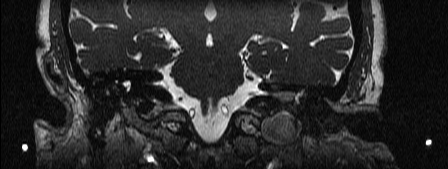
54-year-old woman. Coronal views rebuilt from the axial 3D planning MRI (1.5 T), patient's right on the left.
Coronal view, thin-slice T2-weighted CISS.
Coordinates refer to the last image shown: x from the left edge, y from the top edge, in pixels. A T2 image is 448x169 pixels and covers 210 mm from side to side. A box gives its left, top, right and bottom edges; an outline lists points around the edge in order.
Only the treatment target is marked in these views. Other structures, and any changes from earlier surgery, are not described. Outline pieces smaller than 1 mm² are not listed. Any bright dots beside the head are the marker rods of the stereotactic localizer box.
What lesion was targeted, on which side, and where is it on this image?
Acoustic neuroma (vestibular schwannoma) on the left, box (x1=273 y1=91 x2=295 y2=101). It measures 10 mm from side to side and 4.7 mm from top to bottom in this plane.
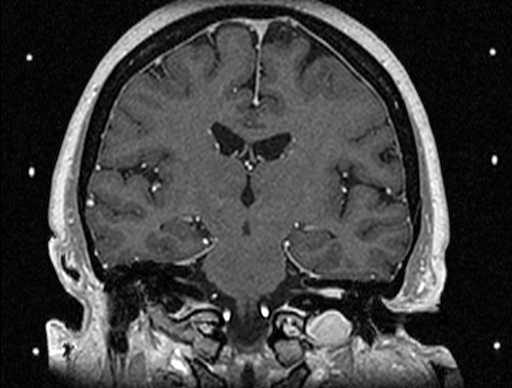
Post-gadolinium T1-weighted, same coronal plane.
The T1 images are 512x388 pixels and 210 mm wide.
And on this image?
Schwannoma, box (x1=319 y1=287 x2=344 y2=299). It measures 10 mm from side to side and 4.9 mm from top to bottom in this plane. The lesion enhances fairly homogeneously.
Overall extent on T1: 10 mm transverse, 4.7 mm anteroposterior, 5 mm craniocaudal. Volume 0.09 cm³.